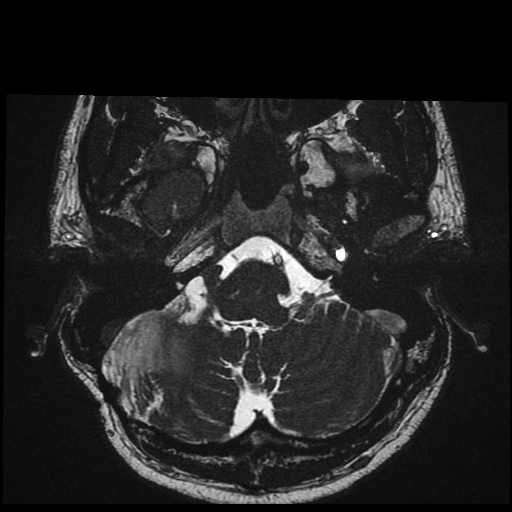
Axial 1.5 T MRI through the temporal bones and posterior fossa of a male patient; standard radiological display. The slices are somewhat oblique; heights and depths follow the stack.
High-resolution T2-weighted (FIESTA) image, slice 27/76 from the bottom; slice spacing 0.5 mm.
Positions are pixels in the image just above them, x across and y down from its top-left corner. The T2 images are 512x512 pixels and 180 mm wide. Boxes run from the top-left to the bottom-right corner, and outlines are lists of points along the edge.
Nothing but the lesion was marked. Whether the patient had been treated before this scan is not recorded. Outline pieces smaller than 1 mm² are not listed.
There is a right-sided acoustic neuroma (vestibular schwannoma), outline (222 265), (210 266), (204 271), (202 276), (197 276), (187 284), (185 295), (188 297), (189 310), (184 316), (178 317), (176 323), (194 325), (200 321), (208 307), (208 287), (215 284), (218 277), (222 274). It measures 26 x 12 mm on this slice (longest diameter and the width at right angles to it).
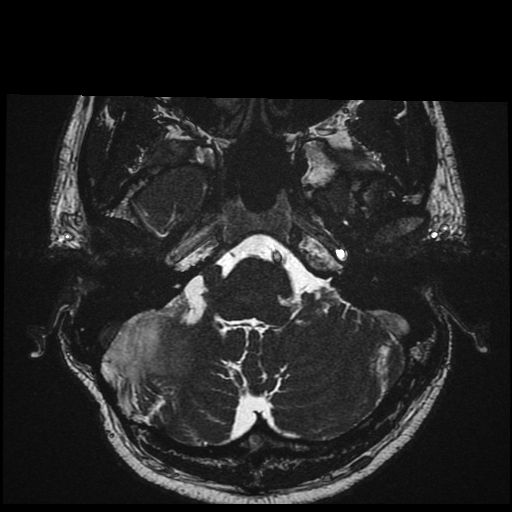
Slice 29 of 76, 1 mm higher.
Tumor: outline (222 265), (208 266), (201 275), (194 277), (185 284), (183 290), (188 302), (188 310), (179 315), (181 323), (192 326), (202 319), (207 307), (203 296), (211 288), (222 282). It measures 25 x 12 mm on this slice (longest diameter and the width at right angles to it).
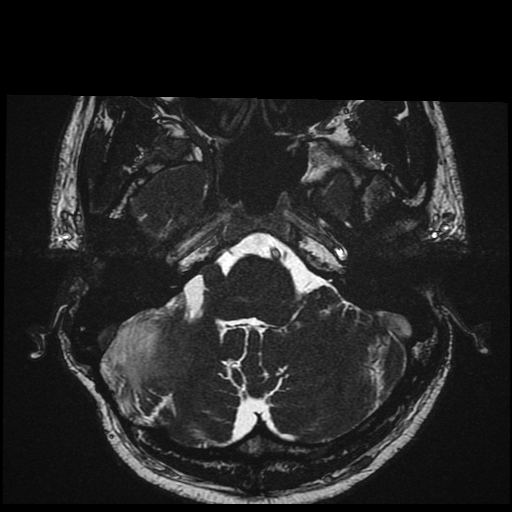
Slice 31 of 76, 1 mm higher.
Tumor: outline (220 265), (212 264), (204 266), (202 273), (188 281), (183 287), (185 303), (187 305), (186 319), (188 321), (194 321), (196 318), (203 316), (202 303), (204 292), (225 283), (224 273). It measures 23 x 12 mm on this slice (longest diameter and the width at right angles to it).
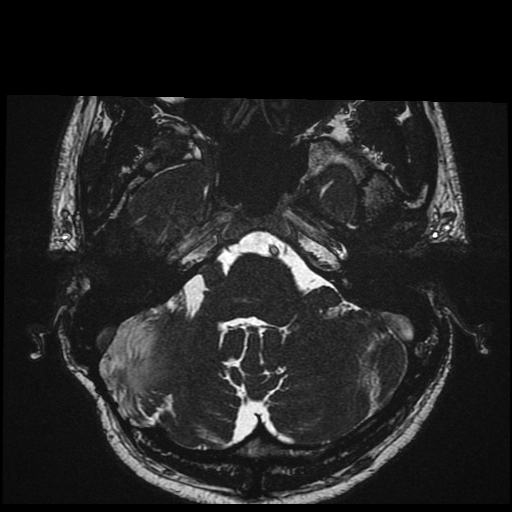
Slice 33 of 76, 1 mm higher.
Tumor: outline (219 261), (213 261), (211 264), (204 265), (200 275), (190 278), (184 284), (184 313), (186 320), (191 320), (196 310), (202 305), (204 293), (206 291), (220 287), (225 281), (222 263). It measures 24 x 12 mm on this slice (longest diameter and the width at right angles to it).
Right acoustic neuroma (vestibular schwannoma), 26 x 12 mm at its widest on T2, 14 mm craniocaudally; volume 1.4 cm³.